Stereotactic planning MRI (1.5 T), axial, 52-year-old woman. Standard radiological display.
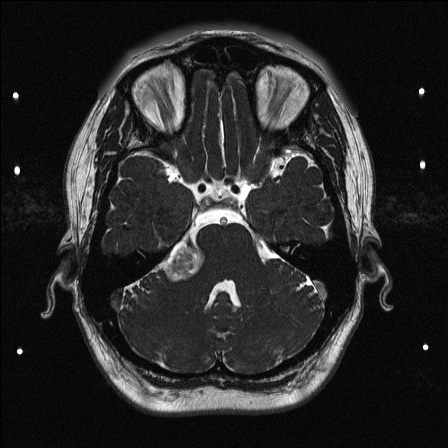
Thin-slice T2-weighted CISS, slice 27 of 80 (counted upward, 1.5 mm apart).
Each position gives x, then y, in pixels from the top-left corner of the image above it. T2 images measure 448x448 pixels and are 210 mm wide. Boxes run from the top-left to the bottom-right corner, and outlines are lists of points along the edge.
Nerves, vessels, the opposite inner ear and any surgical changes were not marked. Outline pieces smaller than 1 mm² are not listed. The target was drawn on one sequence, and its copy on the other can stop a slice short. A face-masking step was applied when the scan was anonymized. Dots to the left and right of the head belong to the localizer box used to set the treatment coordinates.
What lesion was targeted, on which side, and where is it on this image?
Right vestibular schwannoma: outline (x=204, y=255), (x=198, y=272), (x=189, y=278), (x=180, y=280), (x=172, y=279), (x=168, y=277), (x=168, y=268), (x=170, y=266), (x=173, y=265), (x=175, y=257), (x=182, y=248), (x=187, y=247), (x=199, y=250). On this slice it is 20 mm along its longest axis and 14 mm across. Its signal is lower than that of CSF on this sequence.
Brainstem: outline (x=254, y=265), (x=244, y=277), (x=234, y=280), (x=219, y=278), (x=206, y=273), (x=203, y=266), (x=204, y=253), (x=196, y=243), (x=199, y=230), (x=209, y=223), (x=244, y=226), (x=252, y=235), (x=257, y=251).
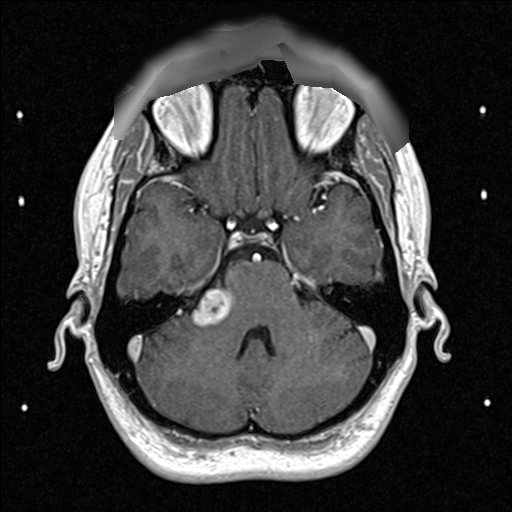
The matching T1-weighted with contrast slice (46 of 120).
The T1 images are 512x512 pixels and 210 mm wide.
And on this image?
Schwannoma, outline (x=194, y=322), (x=194, y=313), (x=195, y=310), (x=199, y=309), (x=202, y=300), (x=208, y=291), (x=215, y=289), (x=231, y=293), (x=234, y=298), (x=227, y=316), (x=217, y=324), (x=207, y=326), (x=198, y=325). On this slice it is 19 mm along its longest axis and 13 mm across. It is bright after contrast.
Brainstem: outline (x=237, y=318), (x=233, y=309), (x=235, y=295), (x=225, y=284), (x=229, y=268), (x=240, y=260), (x=256, y=264), (x=265, y=260), (x=281, y=264), (x=289, y=274), (x=294, y=293), (x=292, y=307), (x=287, y=316), (x=278, y=323), (x=268, y=325), (x=252, y=324).
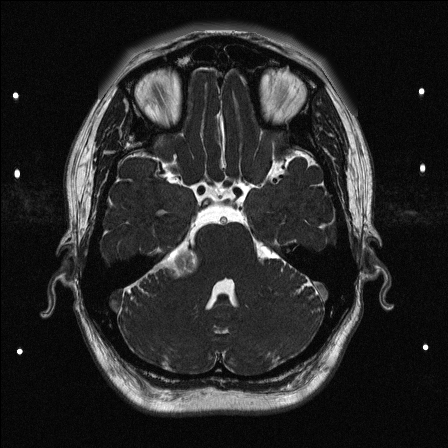
Thin-slice T2-weighted CISS, one slice higher (28/80).
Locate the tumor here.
Schwannoma, outline (x=195, y=253), (x=198, y=257), (x=197, y=265), (x=194, y=271), (x=188, y=274), (x=182, y=275), (x=178, y=274), (x=175, y=267), (x=177, y=259), (x=180, y=256), (x=183, y=255), (x=184, y=252), (x=187, y=250), (x=192, y=251). On this slice it is 13 mm along its longest axis and 9.8 mm across.
Brainstem: outline (x=256, y=258), (x=249, y=270), (x=236, y=278), (x=209, y=277), (x=200, y=270), (x=200, y=258), (x=194, y=246), (x=195, y=234), (x=209, y=222), (x=223, y=225), (x=232, y=222), (x=245, y=225), (x=256, y=245).
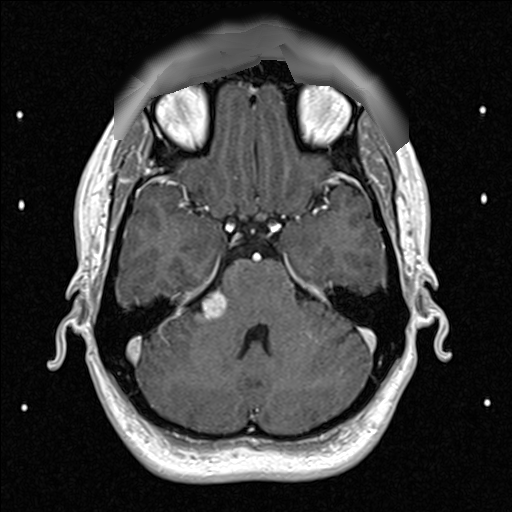
The matching T1-weighted with contrast slice (47 of 120).
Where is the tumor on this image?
Schwannoma, outline (x=206, y=319), (x=203, y=308), (x=204, y=301), (x=207, y=299), (x=211, y=298), (x=212, y=294), (x=217, y=291), (x=220, y=293), (x=227, y=300), (x=226, y=308), (x=224, y=313), (x=221, y=316), (x=217, y=319), (x=210, y=320). On this slice it is 12 mm along its longest axis and 9.5 mm across. Enhancement is strong and mostly uniform.
Brainstem: outline (x=294, y=301), (x=285, y=315), (x=268, y=324), (x=239, y=322), (x=229, y=315), (x=229, y=301), (x=223, y=287), (x=224, y=273), (x=239, y=259), (x=256, y=263), (x=266, y=259), (x=281, y=262), (x=294, y=285).
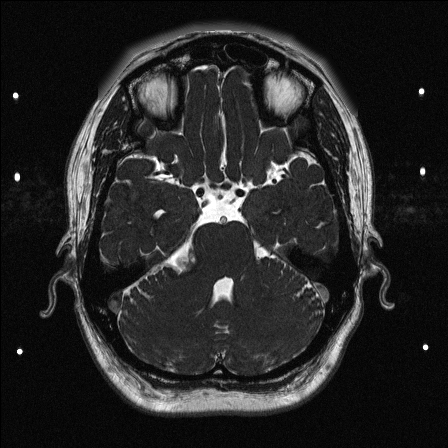
Thin-slice T2-weighted CISS, one slice higher (29/80).
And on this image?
Schwannoma, box x1=178, y1=260, x2=192, y2=271. On this slice it is 6.7 mm along its longest axis and 5.4 mm across.
Brainstem: outline (x=246, y=225), (x=256, y=251), (x=251, y=264), (x=233, y=278), (x=226, y=276), (x=217, y=279), (x=204, y=275), (x=197, y=268), (x=198, y=256), (x=192, y=245), (x=192, y=236), (x=196, y=229), (x=213, y=221), (x=225, y=224), (x=235, y=221).
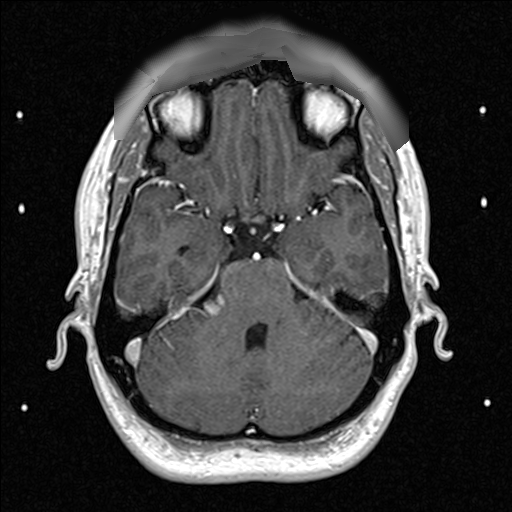
The matching T1-weighted with contrast slice (48 of 120).
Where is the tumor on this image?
Schwannoma, 2 parts, box x1=205, y1=305, x2=220, y2=315; box x1=218, y1=295, x2=224, y2=305. It is bright after contrast. This slice clips the upper edge of the tumor.
Brainstem: outline (x=234, y=320), (x=226, y=311), (x=227, y=298), (x=221, y=289), (x=221, y=275), (x=231, y=263), (x=246, y=259), (x=255, y=262), (x=269, y=258), (x=280, y=261), (x=294, y=291), (x=288, y=307), (x=267, y=324), (x=260, y=321), (x=248, y=325).
These levels pass through the upper part of the tumor, which is 20 mm tall in all.